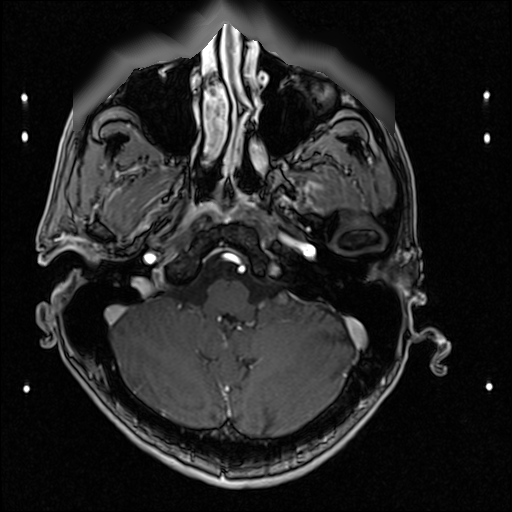
Axial MRI of the head at 3 T in a 56-year-old man, acquired for Gamma Knife radiosurgery planning. The patient's right is on the left of the image.
Contrast-enhanced T1-weighted image, slice 26/120 from the bottom; slice spacing 1.5 mm.
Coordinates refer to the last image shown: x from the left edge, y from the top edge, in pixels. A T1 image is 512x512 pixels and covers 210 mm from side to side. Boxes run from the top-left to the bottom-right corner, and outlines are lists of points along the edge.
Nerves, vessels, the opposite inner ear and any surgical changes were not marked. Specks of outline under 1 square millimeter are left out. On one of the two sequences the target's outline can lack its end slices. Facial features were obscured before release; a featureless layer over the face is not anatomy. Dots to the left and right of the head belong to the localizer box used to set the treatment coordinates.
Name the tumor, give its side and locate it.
On the patient's left side there is a vestibular schwannoma: box left=279, top=294, right=287, bottom=303. On this slice it is 4.2 mm along its longest axis and 3.5 mm across. This slice clips the lower edge of the tumor.
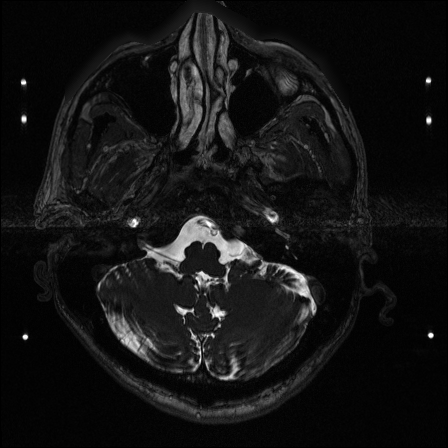
High-resolution T2-weighted (CISS) image, slice 20/70 from the bottom; slice spacing 1.5 mm.
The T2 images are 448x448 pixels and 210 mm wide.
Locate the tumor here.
Tumor: outline [251, 265], [243, 264], [242, 262], [243, 254], [247, 250], [252, 251], [255, 255], [254, 262]. On this slice it is 7.4 mm along its longest axis and 6.6 mm across. Compared with the bright fluid it appears gray.
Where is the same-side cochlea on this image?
Left cochlea: box left=275, top=228, right=285, bottom=236.
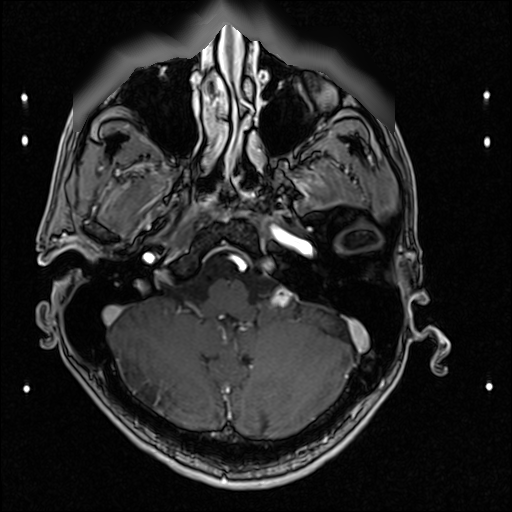
Nearly the same level, contrast-enhanced T1-weighted, slice 27/120.
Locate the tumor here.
Tumor: outline [291, 293], [291, 298], [288, 303], [284, 307], [277, 305], [273, 306], [271, 304], [271, 299], [274, 293], [278, 288], [284, 288]. On this slice it is 9 mm along its longest axis and 8 mm across. It is bright after contrast.
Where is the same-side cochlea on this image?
Left cochlea: box left=311, top=263, right=323, bottom=273.
These levels pass through the lower part of the tumor, which is 14 mm tall in all.
The shortest distance from the tumor to the cochlea, over all slices, is 5.7 mm.